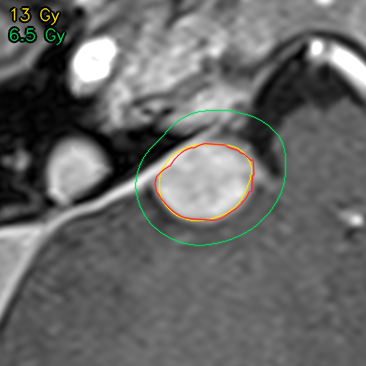
Close-up axial MR images (50 mm field) with the lines of a single-session Gamma Knife plan; 61-year-old female patient, patient's left on the viewer's right.
Lower level, T1-weighted with contrast.
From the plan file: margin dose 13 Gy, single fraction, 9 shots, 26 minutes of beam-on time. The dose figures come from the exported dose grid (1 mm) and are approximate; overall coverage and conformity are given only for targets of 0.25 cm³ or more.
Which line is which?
Red: the target, a right vestibular schwannoma. Yellow: the 13 Gy prescription isodose line. Green: the 6.5 Gy line, half the prescription. On this slice about 96% of the target is inside the prescription isodose.
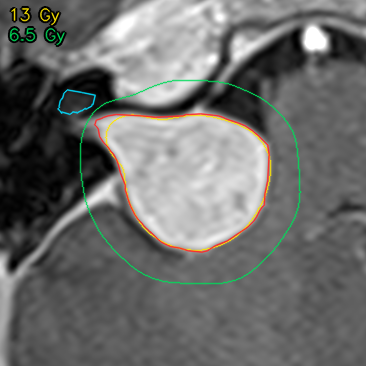
T1-weighted with contrast, largest cross-section of the target.
The cyan line outlines the right cochlea. On this slice about 96% of the target is inside the prescription isodose. The cochlea lies outside the 6.5 Gy line on this slice.
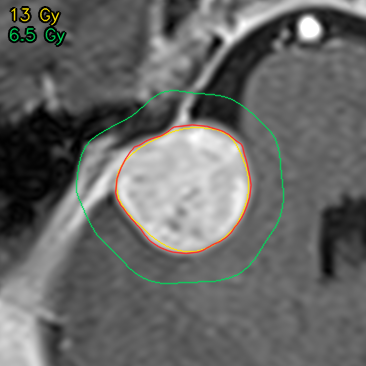
Upper level, T1-weighted with contrast.
On this slice about 95% of the target is inside the prescription isodose.
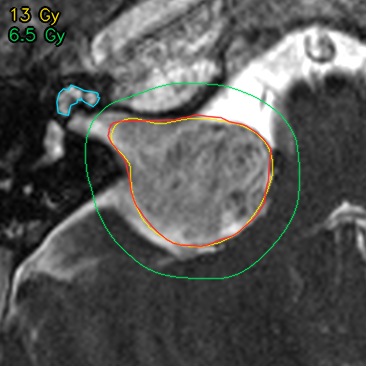
Heavily T2-weighted 3D CISS, level of the cochlea.
On this slice about 98% of the target is inside the prescription isodose. The cochlea lies outside the 6.5 Gy line on this slice.
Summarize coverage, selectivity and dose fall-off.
Target 4.0 cm³; prescription isodose volume 3.9 cm³; coverage ~96%; selectivity ~0.98; Paddick conformity index ~0.94; gradient index ~2.6; maximum dose ~26 Gy (prescription at the 50% isodose).
Over all its slices, the cochlea receives a mean dose of about 3.9 Gy and a maximum of about 5.5 Gy.